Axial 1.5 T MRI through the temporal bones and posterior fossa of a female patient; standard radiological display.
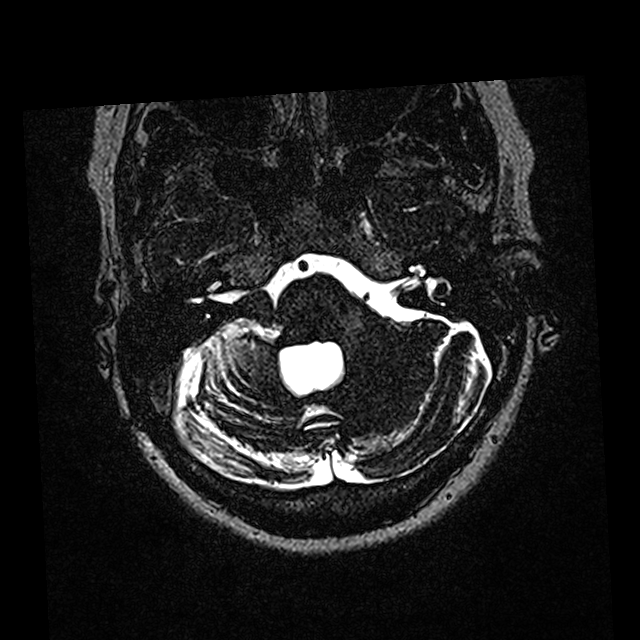
Slice 35 of 72, high-resolution T2-weighted (SPACE) (0.6 mm spacing, numbered from below).
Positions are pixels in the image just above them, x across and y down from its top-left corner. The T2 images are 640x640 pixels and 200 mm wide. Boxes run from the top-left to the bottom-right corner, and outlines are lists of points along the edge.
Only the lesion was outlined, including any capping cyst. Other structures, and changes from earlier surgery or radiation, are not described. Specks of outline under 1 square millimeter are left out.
There is a right-sided vestibular schwannoma, box {"x1": 233, "y1": 289, "x2": 274, "y2": 328}. On this slice it is 14 mm along its longest axis and 11 mm across. Its signal is lower than that of CSF on this sequence.
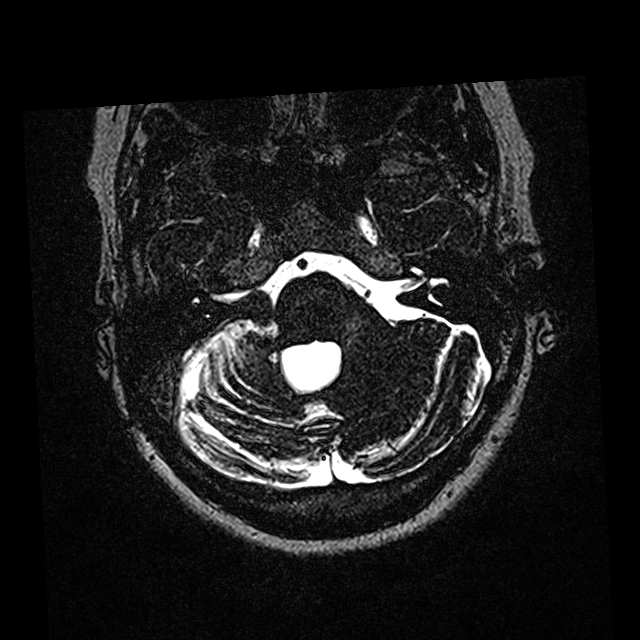
Slice 37 of 72, 1.2 mm higher.
The tumor on this image: box {"x1": 232, "y1": 290, "x2": 272, "y2": 325}. On this slice it is 13 mm along its longest axis and 12 mm across.
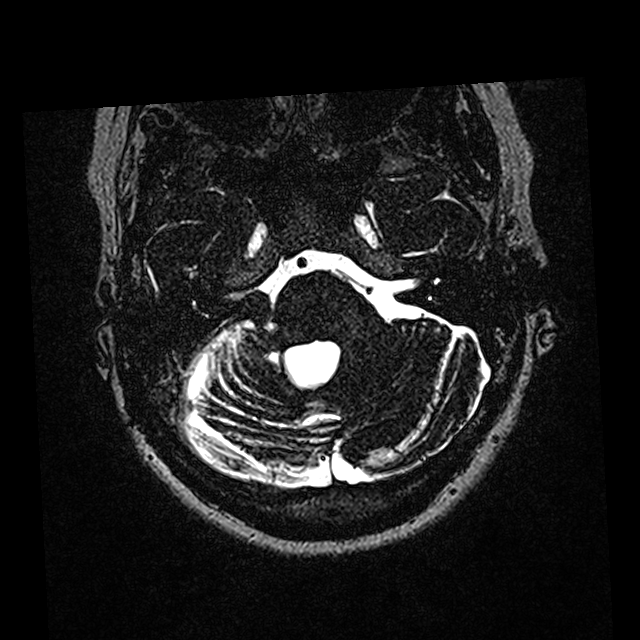
Slice 39 of 72, 1.2 mm higher.
The tumor on this image: box {"x1": 236, "y1": 291, "x2": 270, "y2": 327}. On this slice it is 12 mm along its longest axis and 11 mm across. It is darker than the cerebrospinal fluid.
These levels pass through the middle part of the tumor, which is 19 mm tall in all.